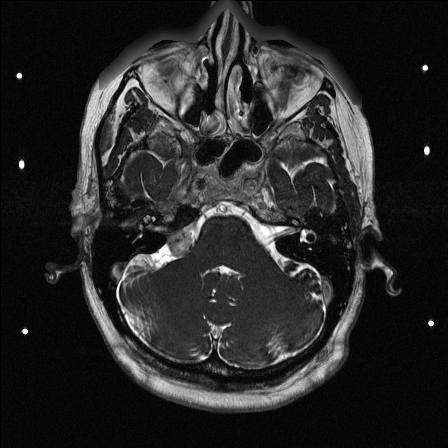
63-year-old female patient. Axial 1.5 T MRI through the skull base and posterior fossa, done to plan Gamma Knife treatment; right side of the patient on the left.
Heavily T2-weighted 3D CISS, slice 24 of 80 (counted upward, 1.5 mm apart).
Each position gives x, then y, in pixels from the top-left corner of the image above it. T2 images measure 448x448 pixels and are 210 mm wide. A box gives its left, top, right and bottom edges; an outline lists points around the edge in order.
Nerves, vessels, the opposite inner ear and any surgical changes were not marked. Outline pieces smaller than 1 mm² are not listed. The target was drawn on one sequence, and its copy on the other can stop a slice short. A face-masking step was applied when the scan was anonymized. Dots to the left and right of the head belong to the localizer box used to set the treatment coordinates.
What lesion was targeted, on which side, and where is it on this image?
On the patient's right side there is a vestibular schwannoma: outline (191 242), (183 256), (180 258), (177 257), (170 250), (167 242), (166 240), (165 234), (181 229), (185 230), (190 235). It measures 13 x 13 mm on this slice (longest diameter and the width at right angles to it). It is darker than the cerebrospinal fluid.
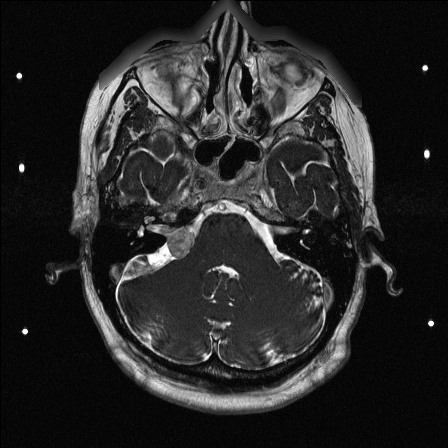
Next slice up, heavily T2-weighted 3D CISS (25 of 80).
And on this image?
Tumor: outline (185 257), (182 259), (176 258), (172 255), (168 246), (167 238), (159 233), (160 229), (183 227), (186 229), (191 233), (193 238), (193 241). It measures 18 x 13 mm on this slice (longest diameter and the width at right angles to it). Its signal is lower than that of CSF on this sequence.
These levels pass through the middle part of the tumor, which is 14 mm tall in all.